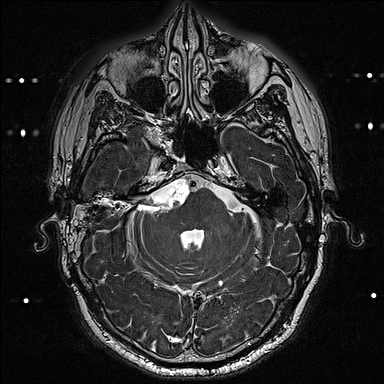
67-year-old male patient. Axial 1.5 T MRI through the skull base and posterior fossa, done to plan Gamma Knife treatment; right side of the patient on the left.
Slice 17 of 40, high-resolution T2-weighted (1.5 mm spacing, numbered from below).
FINDINGS:
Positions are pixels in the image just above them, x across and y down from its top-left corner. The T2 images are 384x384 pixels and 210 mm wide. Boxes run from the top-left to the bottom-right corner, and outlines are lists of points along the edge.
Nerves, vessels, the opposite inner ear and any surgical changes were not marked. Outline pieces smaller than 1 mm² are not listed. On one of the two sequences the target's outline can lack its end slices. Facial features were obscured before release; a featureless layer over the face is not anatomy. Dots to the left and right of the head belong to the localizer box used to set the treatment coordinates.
There is a right-sided vestibular schwannoma (acoustic neuroma), outline (x=188, y=183), (x=190, y=195), (x=184, y=203), (x=175, y=210), (x=170, y=211), (x=162, y=208), (x=153, y=206), (x=149, y=207), (x=142, y=205), (x=144, y=199), (x=150, y=194), (x=179, y=177), (x=184, y=178). Longest in-plane diameter 28 mm, perpendicular width 15 mm.
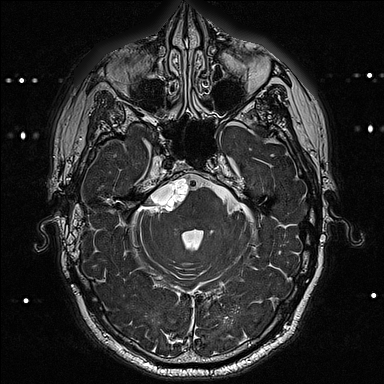
High-resolution T2-weighted, one slice higher (18/40).
The tumor on this image: outline (x=187, y=182), (x=189, y=187), (x=188, y=195), (x=183, y=203), (x=175, y=210), (x=165, y=211), (x=157, y=207), (x=147, y=207), (x=144, y=205), (x=145, y=201), (x=152, y=193), (x=172, y=181), (x=182, y=179). Longest in-plane diameter 27 mm, perpendicular width 15 mm.
Summary:
These levels pass through the middle part of a right vestibular schwannoma (acoustic neuroma) that spans 24 mm from bottom to top.